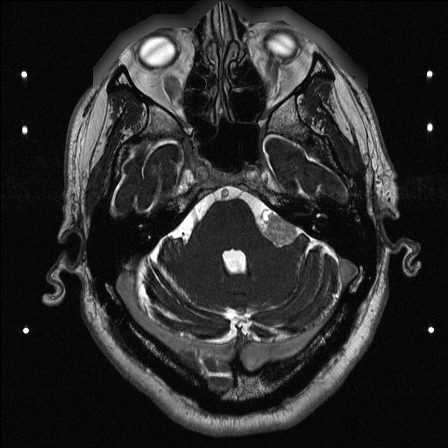
MRI through the posterior fossa, axial plane, 1.5 T. 68-year-old female patient; planning study for stereotactic radiosurgery. Anterior is up and the patient's left is on the viewer's right.
Slice 32 of 80, CISS (1.5 mm spacing, numbered from below).
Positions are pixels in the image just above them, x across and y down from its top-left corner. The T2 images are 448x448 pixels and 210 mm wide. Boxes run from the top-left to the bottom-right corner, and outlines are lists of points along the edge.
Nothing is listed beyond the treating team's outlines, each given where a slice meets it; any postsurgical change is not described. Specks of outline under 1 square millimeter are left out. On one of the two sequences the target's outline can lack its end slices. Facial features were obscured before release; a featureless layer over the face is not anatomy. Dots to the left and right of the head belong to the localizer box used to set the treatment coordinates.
Vestibular schwannoma (acoustic neuroma) on the left, outline [296,237], [289,244], [284,246], [277,245], [262,235], [255,223], [256,219], [266,210], [293,218], [297,220], [292,224], [297,230]. Longest in-plane diameter 21 mm, perpendicular width 15 mm.
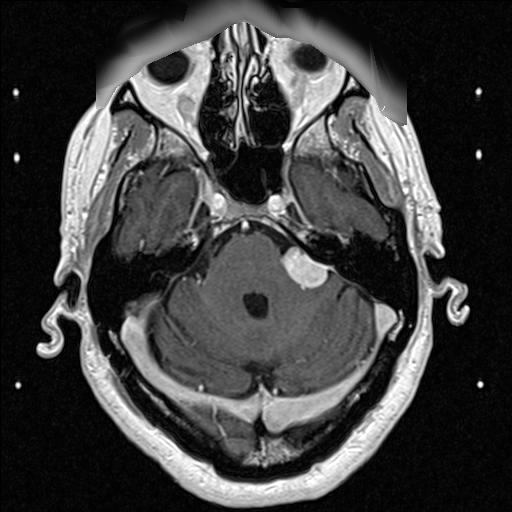
Contrast-enhanced T1-weighted image at about the same level (slice 42 of 120).
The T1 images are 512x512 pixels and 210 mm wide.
Schwannoma, outline [327,279], [319,287], [312,289], [307,288], [290,278], [280,261], [281,259], [290,248], [300,248], [311,259], [326,268]. Longest in-plane diameter 20 mm, perpendicular width 14 mm. It enhances strongly and fairly evenly.
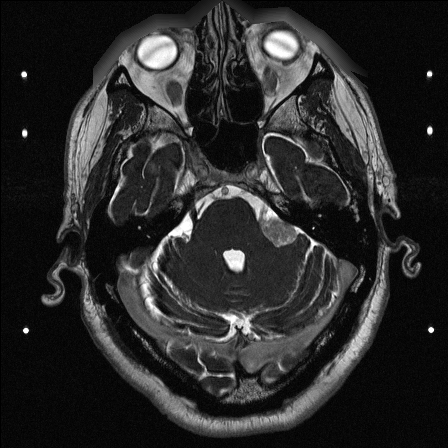
Next slice up, CISS (33 of 80).
Schwannoma, outline [295,239], [291,243], [284,246], [278,245], [271,242], [264,234], [259,224], [259,220], [264,212], [268,211], [272,213], [277,218], [294,227], [297,232]. Longest in-plane diameter 20 mm, perpendicular width 13 mm.
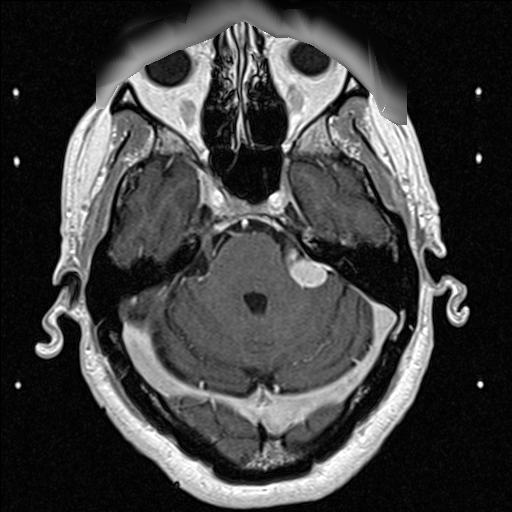
Contrast-enhanced T1-weighted image at about the same level (slice 43 of 120).
Schwannoma, outline [291,250], [295,250], [304,259], [311,260], [321,265], [327,270], [325,283], [313,288], [306,288], [298,284], [290,276], [287,259]. Longest in-plane diameter 19 mm, perpendicular width 12 mm. It enhances and is brighter than brain.
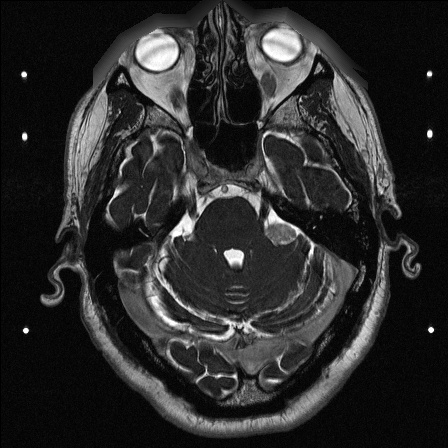
Next slice up, CISS (34 of 80).
Schwannoma, outline [296,236], [293,241], [286,245], [280,245], [273,243], [265,233], [264,226], [271,219], [277,220], [279,223], [286,224], [292,227], [296,232]. Longest in-plane diameter 16 mm, perpendicular width 11 mm. Compared with the bright fluid it appears gray.
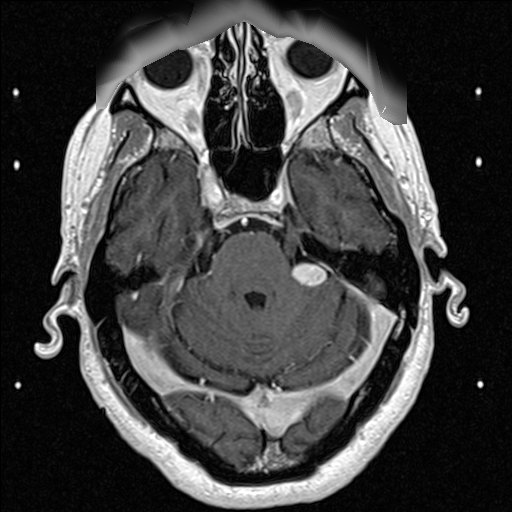
Contrast-enhanced T1-weighted image at about the same level (slice 44 of 120).
Schwannoma, outline [292,272], [295,266], [300,264], [314,264], [319,266], [325,271], [327,274], [326,280], [317,286], [308,287], [300,285], [292,276]. Longest in-plane diameter 15 mm, perpendicular width 9.3 mm.
These levels pass through the upper part of the tumor, which is 18 mm tall in all.